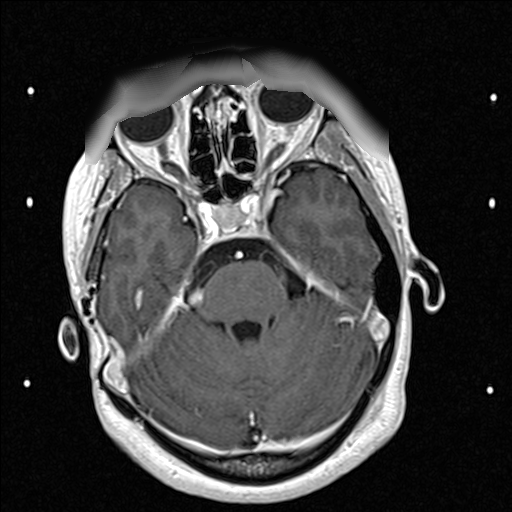
Stereotactic planning MRI (1.5 T), axial, 46-year-old female patient. Standard radiological display.
Contrast-enhanced T1-weighted 3D gradient-echo, slice 45 of 120 (counted upward, 1.5 mm apart).
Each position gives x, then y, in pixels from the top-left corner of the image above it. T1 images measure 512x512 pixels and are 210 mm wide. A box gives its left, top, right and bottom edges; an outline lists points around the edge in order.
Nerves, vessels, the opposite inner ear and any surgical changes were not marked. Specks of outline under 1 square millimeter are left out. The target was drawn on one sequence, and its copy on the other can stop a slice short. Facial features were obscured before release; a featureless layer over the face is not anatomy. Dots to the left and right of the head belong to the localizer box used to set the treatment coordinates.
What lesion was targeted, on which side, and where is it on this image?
Right vestibular schwannoma: box {"x1": 189, "y1": 289, "x2": 203, "y2": 305}. It measures 7.4 x 5 mm on this slice (longest diameter and the width at right angles to it). Enhancement is strong and mostly uniform.
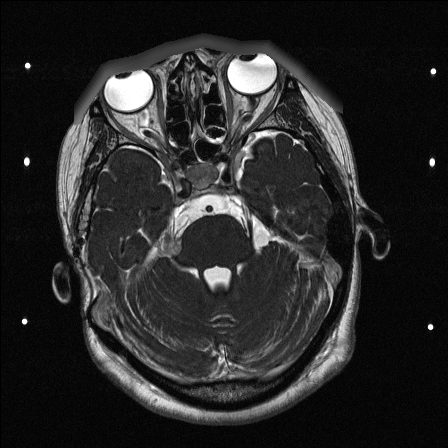
The matching high-resolution T2-weighted (CISS) slice (37 of 80).
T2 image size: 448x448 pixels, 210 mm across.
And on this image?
Schwannoma, box {"x1": 165, "y1": 238, "x2": 180, "y2": 254}. It measures 8.4 x 6.4 mm on this slice (longest diameter and the width at right angles to it). It is darker than the cerebrospinal fluid.
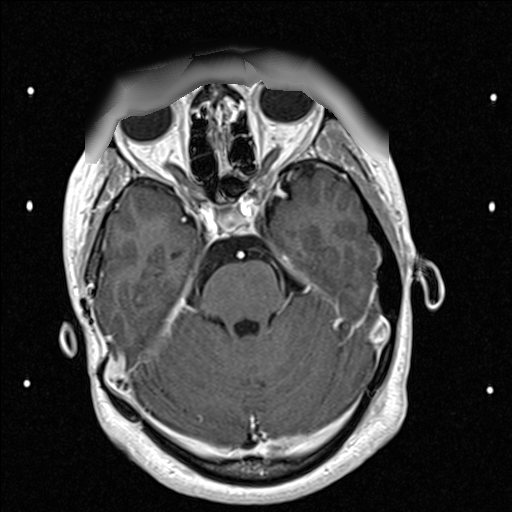
Next slice up, contrast-enhanced T1-weighted 3D gradient-echo (46 of 120).
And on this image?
Schwannoma, box {"x1": 194, "y1": 297, "x2": 198, "y2": 301}. It measures 1.7 x 1.7 mm on this slice (longest diameter and the width at right angles to it). The tumor's outline ends on this slice.
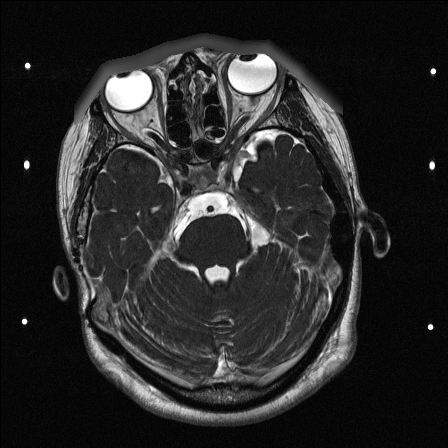
The matching high-resolution T2-weighted (CISS) slice (38 of 80).
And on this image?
Schwannoma, box {"x1": 169, "y1": 243, "x2": 176, "y2": 250}. It measures 3.7 x 2.8 mm on this slice (longest diameter and the width at right angles to it).
These levels pass through the upper part of a right vestibular schwannoma that spans 18 mm from bottom to top.